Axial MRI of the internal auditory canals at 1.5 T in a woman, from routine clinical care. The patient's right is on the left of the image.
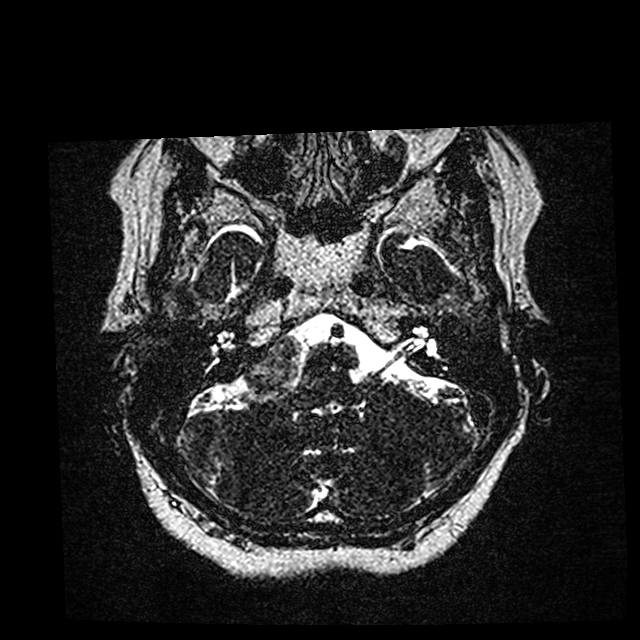
T2-weighted 3D SPACE, slice 35 of 72 (counted upward, 0.6 mm apart).
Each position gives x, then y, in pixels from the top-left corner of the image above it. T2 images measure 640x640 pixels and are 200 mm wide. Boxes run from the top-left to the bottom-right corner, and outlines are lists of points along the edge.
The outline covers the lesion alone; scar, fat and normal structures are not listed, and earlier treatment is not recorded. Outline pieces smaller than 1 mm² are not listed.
Right vestibular schwannoma (acoustic neuroma): box left=244, top=337, right=300, bottom=396. It measures 21 x 14 mm on this slice (longest diameter and the width at right angles to it). Compared with the bright fluid it appears gray.
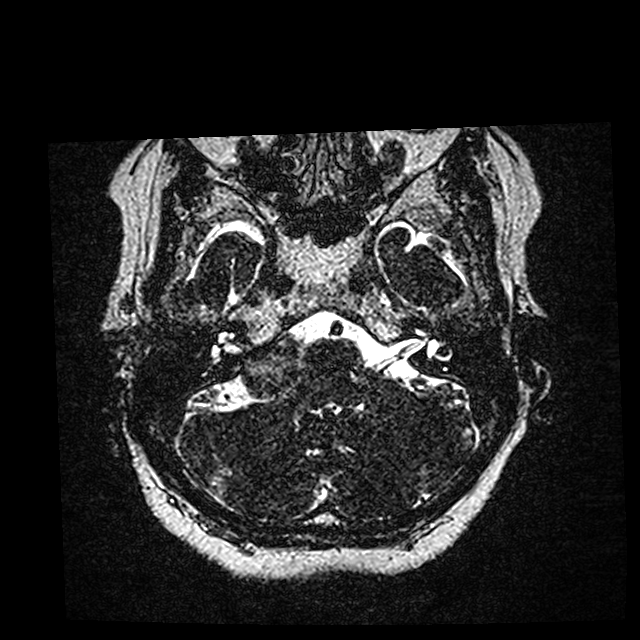
Slice 37 of 72.
Schwannoma, box left=240, top=336, right=305, bottom=399. It measures 22 x 20 mm on this slice (longest diameter and the width at right angles to it). Its signal is lower than that of CSF on this sequence.
These levels pass through the lower part of a right vestibular schwannoma (acoustic neuroma) that spans 20 mm from bottom to top.